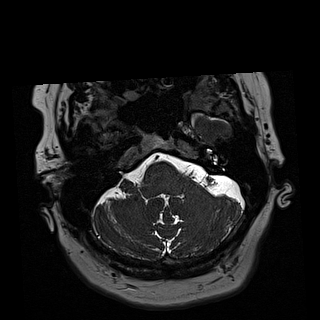
Routine clinical MRI of the inner ear region (axial, 3 T), female patient; right side of the patient on the left. The plane is angled, so extents across slices are measured along the stack.
T2-weighted 3D SPACE image, slice 42/60 from the bottom; slice spacing 0.5 mm.
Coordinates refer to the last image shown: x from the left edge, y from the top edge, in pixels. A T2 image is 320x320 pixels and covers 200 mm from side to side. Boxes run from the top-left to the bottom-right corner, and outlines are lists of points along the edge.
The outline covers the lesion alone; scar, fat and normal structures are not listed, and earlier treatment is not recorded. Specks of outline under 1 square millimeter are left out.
Left vestibular schwannoma: box {"left": 203, "top": 155, "right": 209, "bottom": 161}. On this slice it is 5.2 mm along its longest axis and 3.4 mm across. The tumor's outline begins on this slice and continues upward.
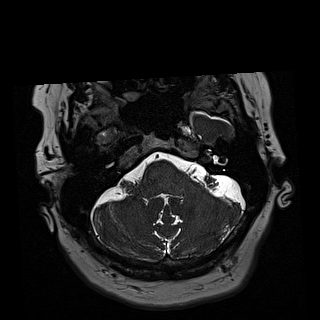
1 mm higher: slice 44/60.
Schwannoma, box {"left": 200, "top": 154, "right": 210, "bottom": 163}. On this slice it is 6.9 mm along its longest axis and 6.6 mm across. It is darker than the cerebrospinal fluid.
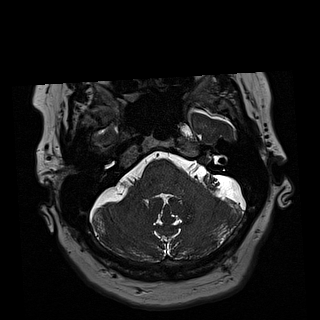
1 mm higher: slice 46/60.
Schwannoma, box {"left": 197, "top": 155, "right": 210, "bottom": 166}. On this slice it is 8.4 mm along its longest axis and 6.5 mm across. It is darker than the cerebrospinal fluid.
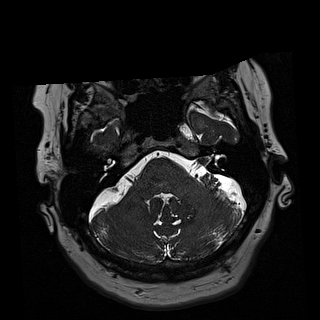
1 mm higher: slice 48/60.
Schwannoma, box {"left": 198, "top": 157, "right": 209, "bottom": 166}. On this slice it is 7.2 mm along its longest axis and 6.2 mm across. Its signal is lower than that of CSF on this sequence.
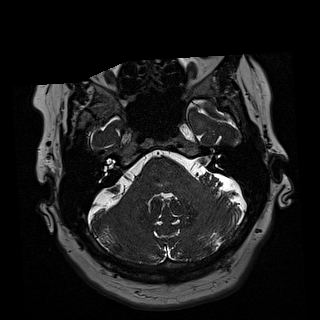
1 mm higher: slice 50/60.
Schwannoma, box {"left": 200, "top": 158, "right": 206, "bottom": 166}. On this slice it is 5.3 mm along its longest axis and 4.5 mm across.
These levels pass through most of a left vestibular schwannoma that spans 5 mm from bottom to top.